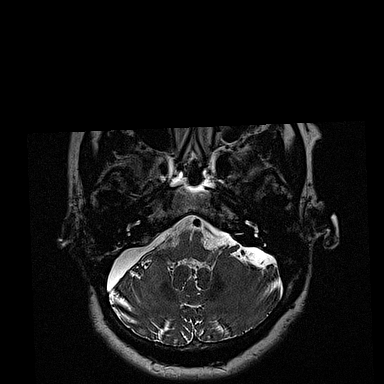
Axial MRI of the internal auditory canals at 3 T in a woman, from routine clinical care. The patient's right is on the left of the image.
Heavily T2-weighted, slice 21 of 56 (counted upward, 0.5 mm apart).
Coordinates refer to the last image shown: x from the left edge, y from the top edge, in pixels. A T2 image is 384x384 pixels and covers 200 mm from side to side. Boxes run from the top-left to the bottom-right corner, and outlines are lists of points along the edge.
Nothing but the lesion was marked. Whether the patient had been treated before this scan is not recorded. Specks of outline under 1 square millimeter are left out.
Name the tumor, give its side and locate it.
Vestibular schwannoma (acoustic neuroma) on the right, box {"left": 141, "top": 236, "right": 150, "bottom": 244}. On this slice it is 5.8 mm along its longest axis and 4.5 mm across.
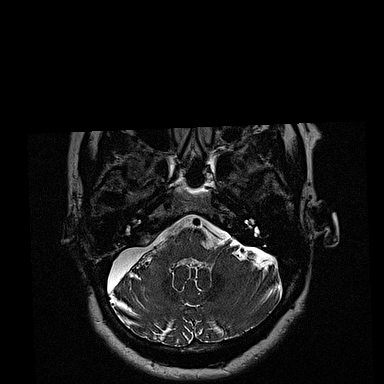
Slice 23 of 56.
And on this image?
The tumor on this image: outline [156,236], [152,236], [149,233], [143,234], [143,237], [141,237], [141,239], [140,239], [140,247], [141,248], [146,248], [148,245], [150,245], [151,243], [153,243], [153,241], [156,240]. On this slice it is 10 mm along its longest axis and 6.8 mm across. It is darker than the cerebrospinal fluid.
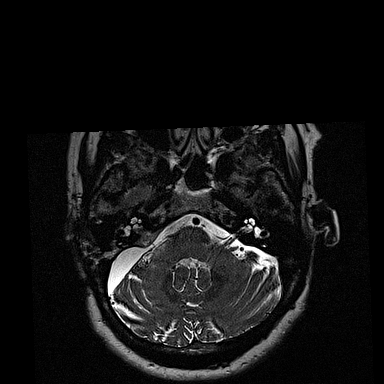
Slice 25 of 56.
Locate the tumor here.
The tumor on this image: outline [158,233], [143,232], [141,239], [136,241], [136,246], [139,248], [146,248], [146,247], [150,246], [157,239]. On this slice it is 13 mm along its longest axis and 8 mm across.
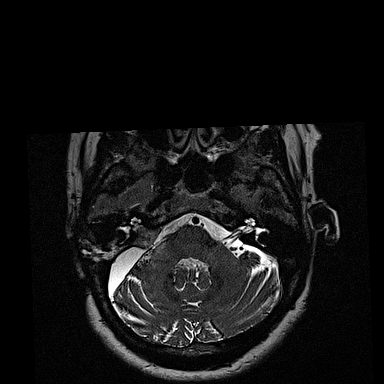
Slice 27 of 56.
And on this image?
The tumor on this image: outline [141,226], [136,231], [137,237], [136,237], [136,240], [135,240], [134,244], [135,244], [135,246], [138,246], [142,249], [146,249], [158,237], [158,232], [156,230], [149,230], [145,226]. On this slice it is 14 mm along its longest axis and 12 mm across.
These levels pass through the lower part of a right vestibular schwannoma (acoustic neuroma) that spans 12 mm from bottom to top.